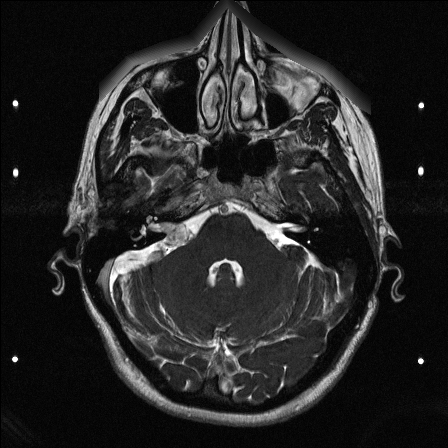
MRI through the posterior fossa, axial plane, 1.5 T. 63-year-old female patient; planning study for stereotactic radiosurgery. Anterior is up and the patient's left is on the viewer's right.
CISS image, slice 32/80 from the bottom; slice spacing 1.5 mm.
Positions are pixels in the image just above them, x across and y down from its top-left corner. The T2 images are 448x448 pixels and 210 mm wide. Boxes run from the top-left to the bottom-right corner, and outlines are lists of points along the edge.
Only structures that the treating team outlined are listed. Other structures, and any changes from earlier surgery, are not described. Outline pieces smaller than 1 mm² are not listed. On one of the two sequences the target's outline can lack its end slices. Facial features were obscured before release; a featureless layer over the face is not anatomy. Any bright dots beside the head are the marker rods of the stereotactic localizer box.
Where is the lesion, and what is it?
There is a right-sided vestibular schwannoma, box {"left": 159, "top": 223, "right": 188, "bottom": 246}. On this slice it is 14 mm along its longest axis and 11 mm across.
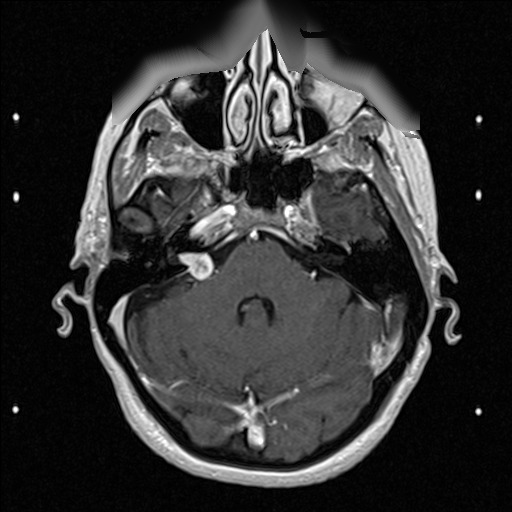
Contrast-enhanced T1-weighted image at about the same level (slice 56 of 120).
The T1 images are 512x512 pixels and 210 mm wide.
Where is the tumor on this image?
The tumor on this image: box {"left": 178, "top": 253, "right": 214, "bottom": 281}. On this slice it is 16 mm along its longest axis and 11 mm across. It is bright after contrast.
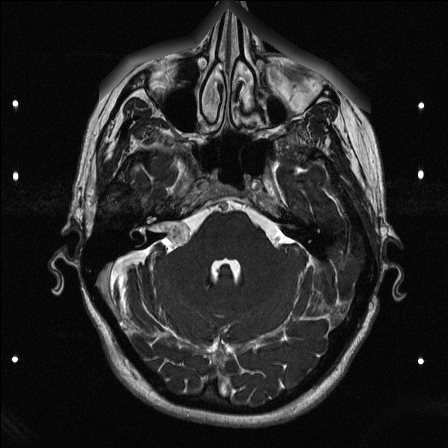
CISS, one slice higher (33/80).
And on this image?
The tumor on this image: box {"left": 158, "top": 221, "right": 189, "bottom": 247}. On this slice it is 16 mm along its longest axis and 12 mm across.
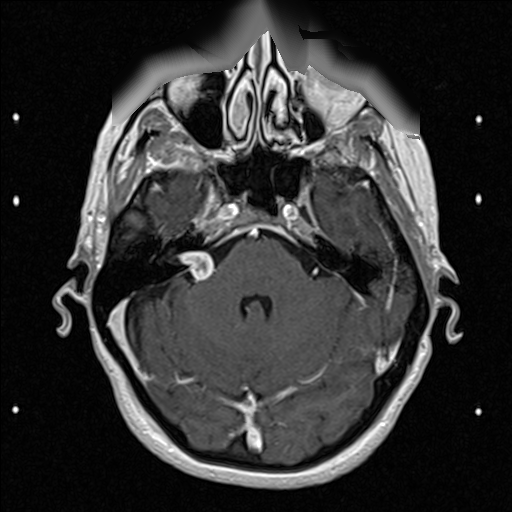
Contrast-enhanced T1-weighted image at about the same level (slice 57 of 120).
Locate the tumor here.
The tumor on this image: box {"left": 178, "top": 251, "right": 215, "bottom": 281}. On this slice it is 16 mm along its longest axis and 12 mm across. Enhancement is heterogeneous, with some poorly enhancing parts.
The tumor is at its widest on T1 slice 57: 16 x 12 mm. Over all slices it is 9 mm tall, with a volume of 0.69 cm³.